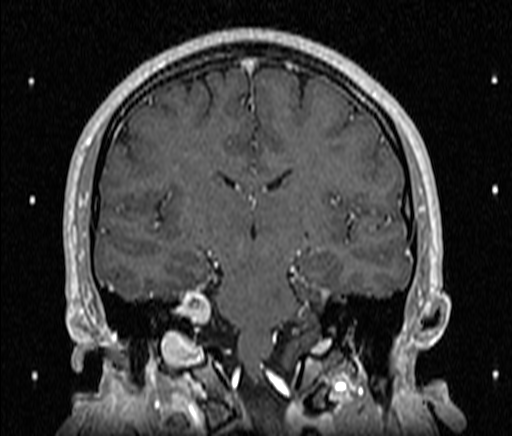
Stereotactic planning MRI (1.5 T), 44-year-old man, reformatted in the coronal plane from axial slices. Superior is up; the patient's left is on the viewer's right.
T1-weighted with contrast, coronal plane 1 of 3, front to back.
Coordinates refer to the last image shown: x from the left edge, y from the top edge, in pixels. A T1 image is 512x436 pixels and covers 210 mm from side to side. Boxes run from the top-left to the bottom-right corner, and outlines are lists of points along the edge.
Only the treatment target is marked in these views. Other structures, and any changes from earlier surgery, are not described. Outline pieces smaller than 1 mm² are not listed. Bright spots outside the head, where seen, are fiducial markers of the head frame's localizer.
There is a right-sided vestibular schwannoma, box (x1=176 y1=291 x2=211 y2=324). Transverse 14 mm, craniocaudal 14 mm in this plane. Enhancement is heterogeneous, with some poorly enhancing parts.
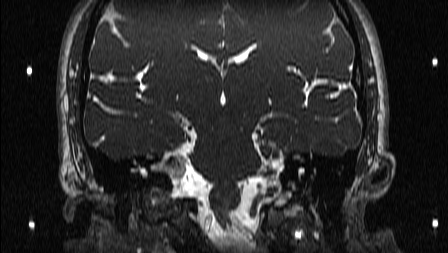
The same plane, heavily T2-weighted 3D CISS.
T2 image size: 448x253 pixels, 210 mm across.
The tumor on this image: box (x1=155 y1=151 x2=186 y2=179). Transverse 15 mm, craniocaudal 13 mm in this plane. Compared with the bright fluid it appears gray.
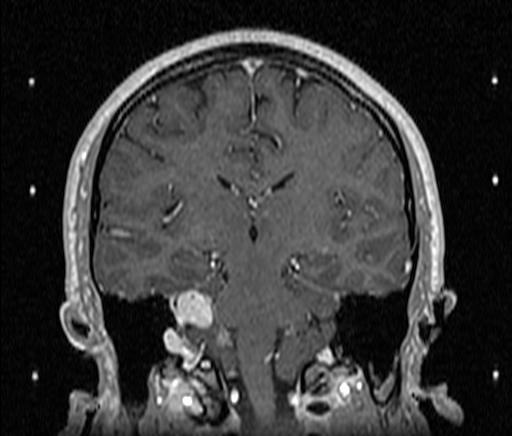
T1-weighted with contrast, coronal plane 2 of 3, front to back.
The tumor on this image: box (x1=177 y1=291 x2=213 y2=328). Transverse 15 mm, craniocaudal 15 mm in this plane. Enhancement is strong and mostly uniform.
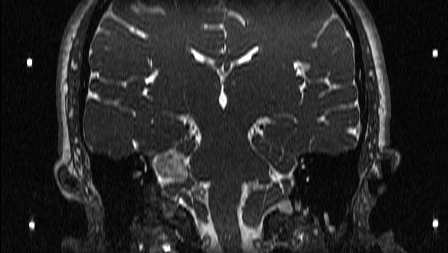
The same plane, heavily T2-weighted 3D CISS.
The tumor on this image: box (x1=156 y1=151 x2=188 y2=183). Transverse 15 mm, craniocaudal 15 mm in this plane.
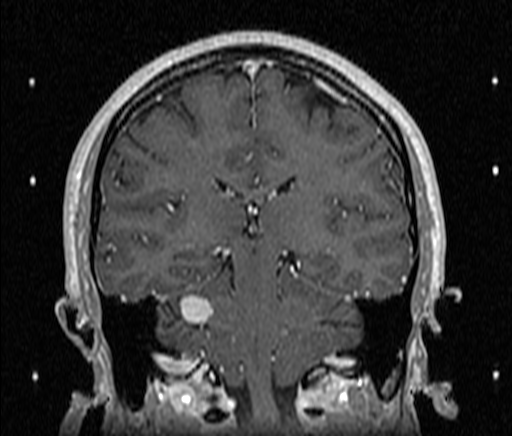
T1-weighted with contrast, coronal plane 3 of 3, front to back.
The tumor on this image: box (x1=180 y1=296 x2=212 y2=324). Transverse 13 mm, craniocaudal 11 mm in this plane.
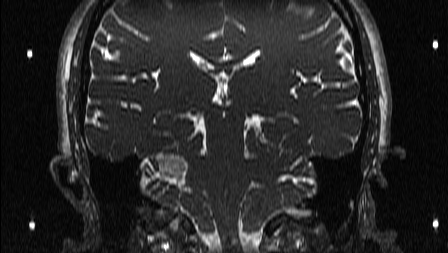
The same plane, heavily T2-weighted 3D CISS.
The tumor on this image: box (x1=159 y1=155 x2=187 y2=179). Transverse 13 mm, craniocaudal 11 mm in this plane.
Overall extent on T1: 16 mm transverse, 17 mm anteroposterior, 15 mm craniocaudal. Volume 2.0 cm³.